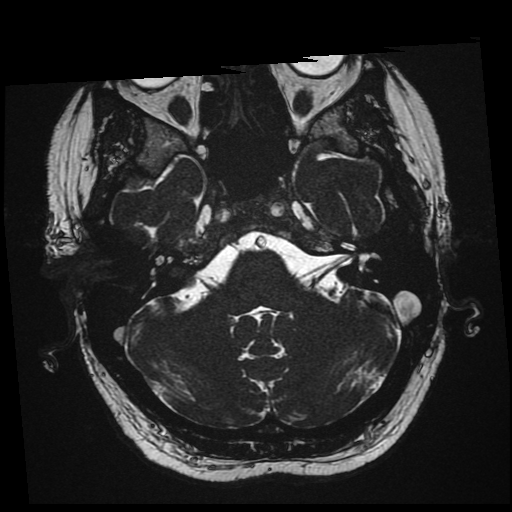
Routine clinical MRI of the inner ear region (axial, 1.5 T), female patient; right side of the patient on the left.
FIESTA, slice 30 of 64 (counted upward, 0.5 mm apart).
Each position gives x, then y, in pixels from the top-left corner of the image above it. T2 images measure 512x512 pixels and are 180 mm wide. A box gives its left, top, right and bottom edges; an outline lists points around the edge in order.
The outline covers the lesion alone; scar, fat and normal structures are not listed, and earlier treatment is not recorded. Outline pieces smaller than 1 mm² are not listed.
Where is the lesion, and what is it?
Right vestibular schwannoma (acoustic neuroma): outline [166, 267], [166, 272], [171, 278], [181, 281], [186, 286], [193, 286], [195, 284], [194, 279], [195, 272], [193, 269], [187, 267], [176, 267], [176, 266]. On this slice it is 12 mm along its longest axis and 6.6 mm across. Its signal is lower than that of CSF on this sequence.
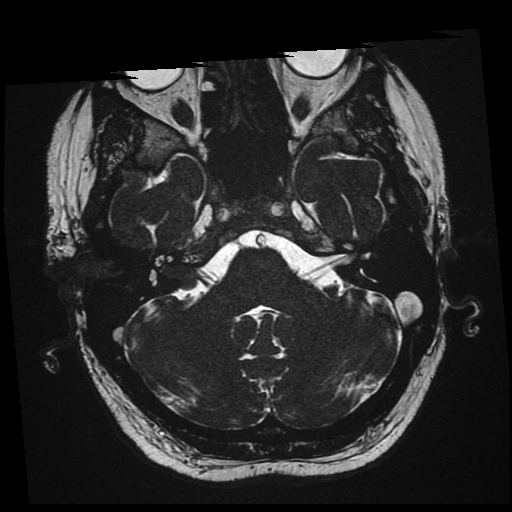
1 mm higher: slice 32/64.
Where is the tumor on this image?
Tumor: outline [164, 268], [163, 275], [166, 276], [167, 278], [177, 280], [182, 289], [190, 290], [196, 286], [197, 271], [194, 267], [179, 266], [179, 265], [170, 266], [170, 265], [168, 265]. On this slice it is 13 mm along its longest axis and 8.8 mm across.
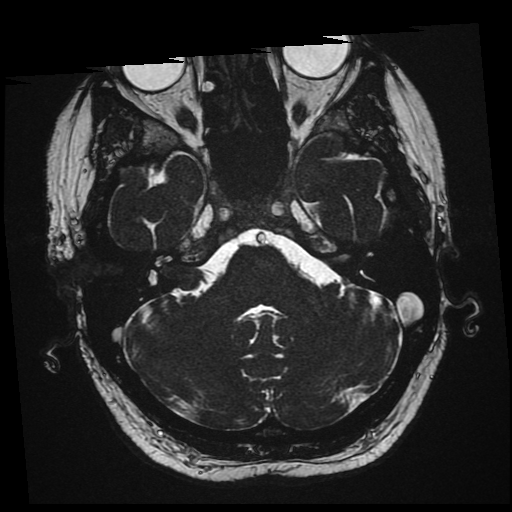
1 mm higher: slice 34/64.
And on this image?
Tumor: outline [162, 267], [161, 275], [163, 277], [171, 279], [179, 288], [186, 291], [195, 290], [199, 286], [199, 282], [203, 277], [202, 271], [194, 267], [188, 267], [183, 265]. On this slice it is 15 mm along its longest axis and 8.8 mm across.
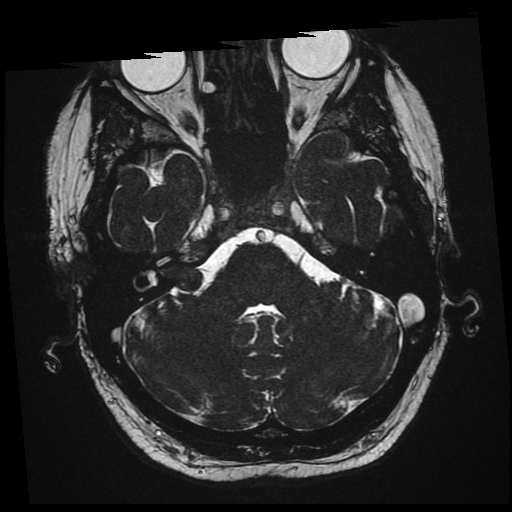
1 mm higher: slice 36/64.
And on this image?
Tumor: outline [166, 269], [165, 275], [168, 278], [170, 278], [182, 290], [195, 291], [199, 289], [199, 287], [202, 285], [203, 277], [201, 272], [198, 269], [190, 268], [190, 267], [179, 267], [176, 265]. On this slice it is 14 mm along its longest axis and 8.8 mm across. It is darker than the cerebrospinal fluid.
The tumor is at its widest on slice 34: 15 x 8.8 mm. Over all slices it is 8.5 mm tall, with a volume of 0.52 cm³.